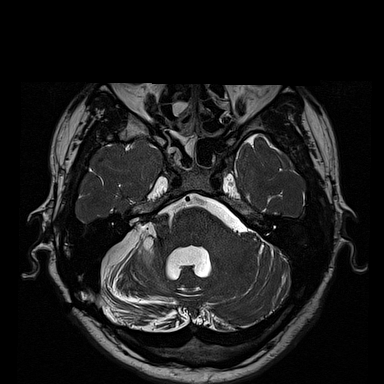
Routine clinical MRI of the inner ear region (axial, 3 T), male patient; right side of the patient on the left.
Slice 36 of 60, T2-weighted 3D SPACE (0.5 mm spacing, numbered from below).
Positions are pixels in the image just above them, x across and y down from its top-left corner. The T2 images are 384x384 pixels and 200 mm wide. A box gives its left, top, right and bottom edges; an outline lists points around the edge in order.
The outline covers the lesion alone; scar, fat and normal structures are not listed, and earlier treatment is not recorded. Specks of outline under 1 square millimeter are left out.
Right acoustic neuroma (vestibular schwannoma): outline (x=168, y=235), (x=168, y=224), (x=169, y=224), (x=169, y=215), (x=168, y=215), (x=168, y=213), (x=138, y=217), (x=138, y=222), (x=144, y=221), (x=144, y=220), (x=151, y=220), (x=151, y=223), (x=153, y=224), (x=154, y=231), (x=156, y=232), (x=156, y=234), (x=159, y=237), (x=166, y=237). Longest in-plane diameter 18 mm, perpendicular width 13 mm. Compared with the bright fluid it appears gray.
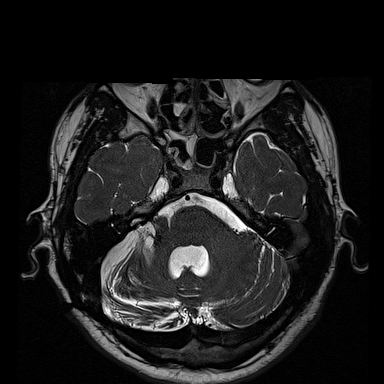
1 mm higher: slice 38/60.
The tumor on this image: outline (x=156, y=214), (x=155, y=216), (x=152, y=217), (x=151, y=222), (x=154, y=225), (x=154, y=227), (x=156, y=228), (x=156, y=234), (x=158, y=236), (x=160, y=236), (x=161, y=238), (x=165, y=239), (x=170, y=234), (x=169, y=218), (x=167, y=216), (x=158, y=216). Longest in-plane diameter 14 mm, perpendicular width 9.4 mm.
These levels pass through the upper part of a right acoustic neuroma (vestibular schwannoma) that spans 14 mm from bottom to top.